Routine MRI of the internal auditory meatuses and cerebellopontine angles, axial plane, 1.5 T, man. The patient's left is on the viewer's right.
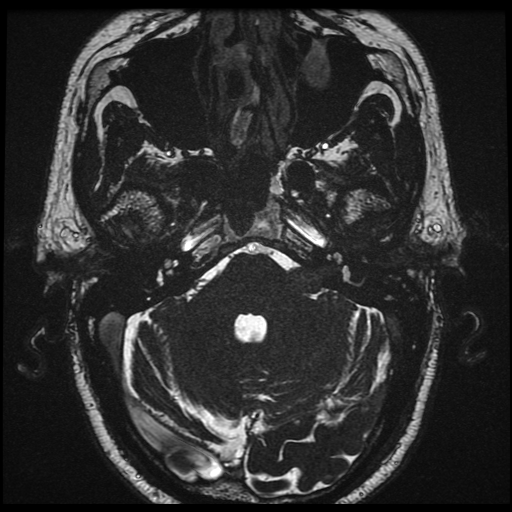
High-resolution T2-weighted (FIESTA) image, slice 32/64 from the bottom; slice spacing 0.5 mm.
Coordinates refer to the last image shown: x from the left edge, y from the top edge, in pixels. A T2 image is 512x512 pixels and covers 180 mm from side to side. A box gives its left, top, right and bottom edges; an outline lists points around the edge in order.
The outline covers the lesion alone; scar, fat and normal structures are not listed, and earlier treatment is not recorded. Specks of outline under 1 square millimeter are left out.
There is a left-sided vestibular schwannoma, box x1=288, y1=262, x2=340, y2=293. It measures 19 x 10 mm on this slice (longest diameter and the width at right angles to it). It is darker than the cerebrospinal fluid.
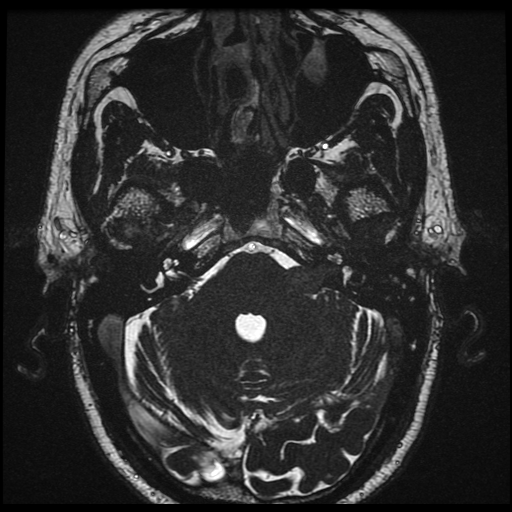
Slice 34 of 64.
The tumor on this image: box x1=286, y1=262, x2=341, y2=294. It measures 20 x 11 mm on this slice (longest diameter and the width at right angles to it).
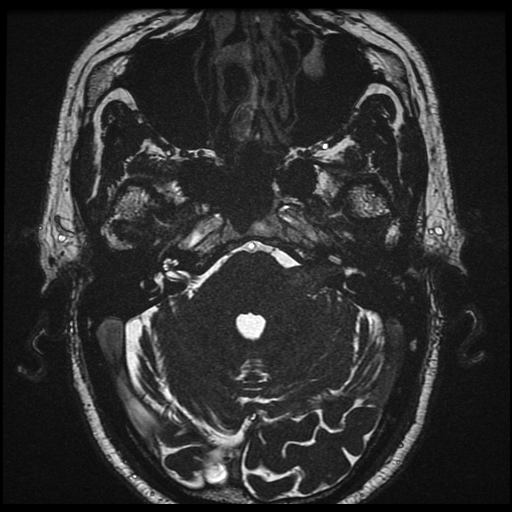
Slice 36 of 64.
The tumor on this image: box x1=283, y1=262, x2=344, y2=295. It measures 22 x 11 mm on this slice (longest diameter and the width at right angles to it). It is darker than the cerebrospinal fluid.
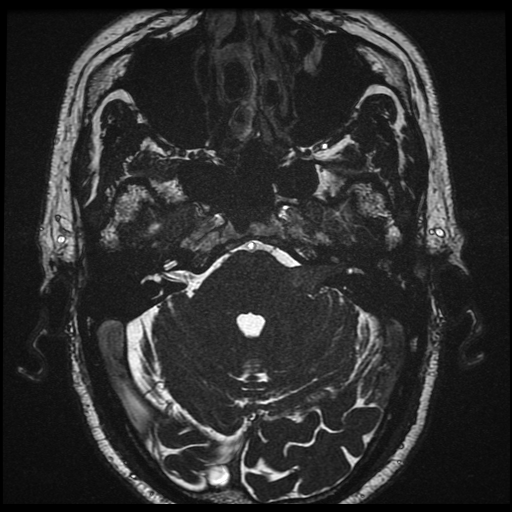
Slice 38 of 64.
The tumor on this image: outline (x=348, y=263), (x=343, y=262), (x=333, y=267), (x=291, y=268), (x=288, y=272), (x=288, y=283), (x=301, y=292), (x=314, y=295), (x=325, y=282), (x=328, y=282), (x=338, y=273), (x=344, y=273), (x=348, y=267). It measures 22 x 12 mm on this slice (longest diameter and the width at right angles to it).
Largest axial size 22 x 12 mm, craniocaudal extent 10 mm, volume 0.94 cm³ (from the T2 outlines on all slices).